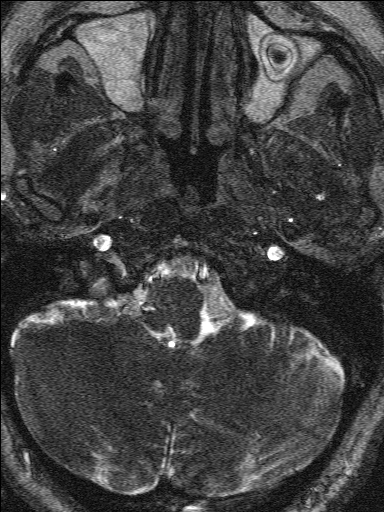
Routine clinical MRI of the inner ear region (axial, 1.5 T), man; right side of the patient on the left.
CISS image, slice 2/40 from the bottom; slice spacing 0.9 mm.
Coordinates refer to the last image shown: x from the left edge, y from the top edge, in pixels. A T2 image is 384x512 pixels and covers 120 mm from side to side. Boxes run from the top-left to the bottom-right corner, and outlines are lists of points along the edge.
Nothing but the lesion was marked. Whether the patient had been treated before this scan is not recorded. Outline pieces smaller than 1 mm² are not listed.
Acoustic neuroma (vestibular schwannoma) on the left, outline [221,309], [214,318], [214,322], [221,327], [221,329], [223,329], [225,332], [233,332], [233,324], [236,318], [236,314], [229,312], [227,309]. It measures 8.1 x 7.2 mm on this slice (longest diameter and the width at right angles to it). This is the lowest slice with a tumor outline.
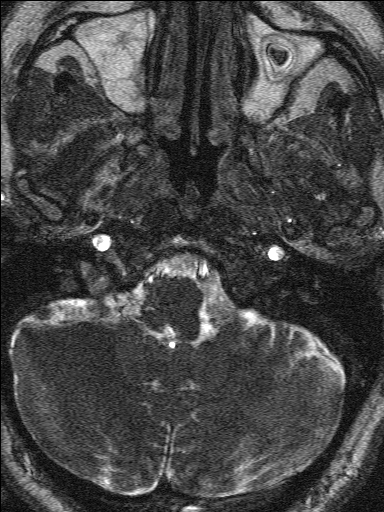
Slice 3 of 40.
The tumor on this image: outline [211,304], [210,321], [211,324], [215,326], [216,331], [220,332], [225,336], [234,336], [240,332], [238,326], [238,315], [239,315], [238,309], [236,309], [233,304]. It measures 13 x 9.7 mm on this slice (longest diameter and the width at right angles to it). It is darker than the cerebrospinal fluid.
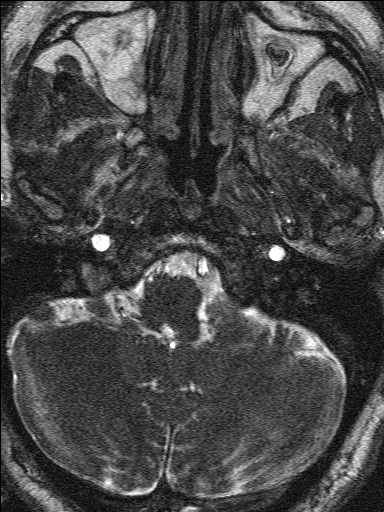
Slice 4 of 40.
The tumor on this image: outline [207,306], [209,334], [224,345], [252,342], [263,332], [264,323], [261,319], [253,315], [241,314], [239,306], [224,296], [219,296]. It measures 19 x 14 mm on this slice (longest diameter and the width at right angles to it).
These levels pass through the lower part of the tumor, which is 34 mm tall in all.